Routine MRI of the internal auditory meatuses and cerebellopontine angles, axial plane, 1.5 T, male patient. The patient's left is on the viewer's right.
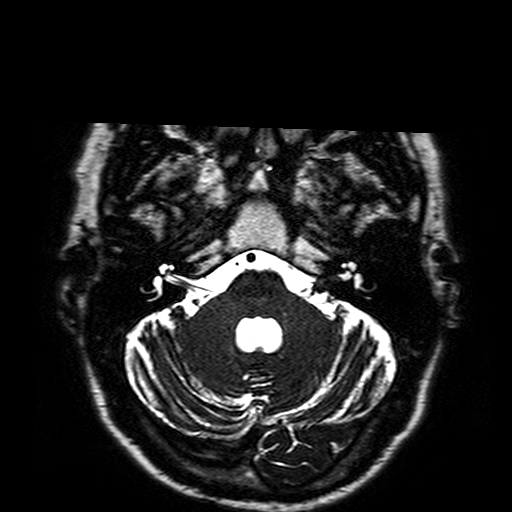
T2-weighted 3D DRIVE, slice 21 of 60 (counted upward, 0.7 mm apart).
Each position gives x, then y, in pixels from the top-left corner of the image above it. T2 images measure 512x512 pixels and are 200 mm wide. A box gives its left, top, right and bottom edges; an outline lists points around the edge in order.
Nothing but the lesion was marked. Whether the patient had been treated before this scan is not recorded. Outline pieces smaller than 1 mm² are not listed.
Left vestibular schwannoma: box {"x1": 314, "y1": 276, "x2": 341, "y2": 292}. On this slice it is 11 mm along its longest axis and 5.4 mm across. Its signal is lower than that of CSF on this sequence.
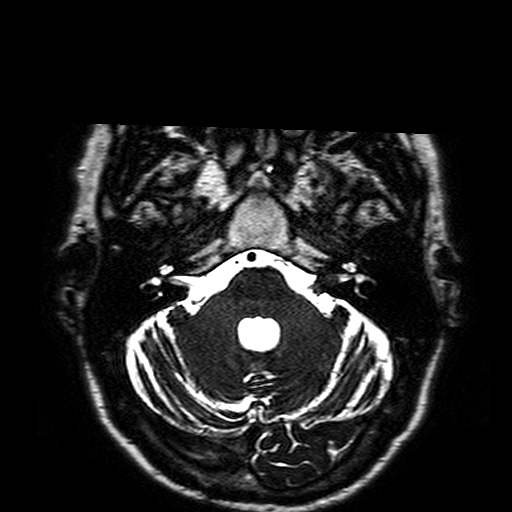
Slice 23 of 60, 1.4 mm higher.
Schwannoma, box {"x1": 315, "y1": 275, "x2": 338, "y2": 292}. On this slice it is 10 mm along its longest axis and 6.2 mm across. Compared with the bright fluid it appears gray.
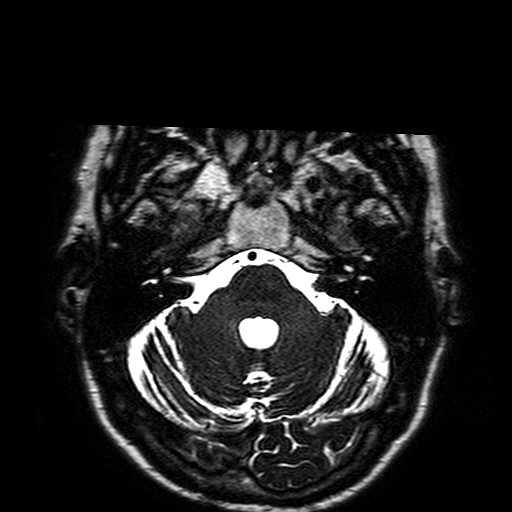
Slice 25 of 60, 1.4 mm higher.
Schwannoma, box {"x1": 315, "y1": 276, "x2": 337, "y2": 290}. On this slice it is 9.5 mm along its longest axis and 5 mm across. Compared with the bright fluid it appears gray.
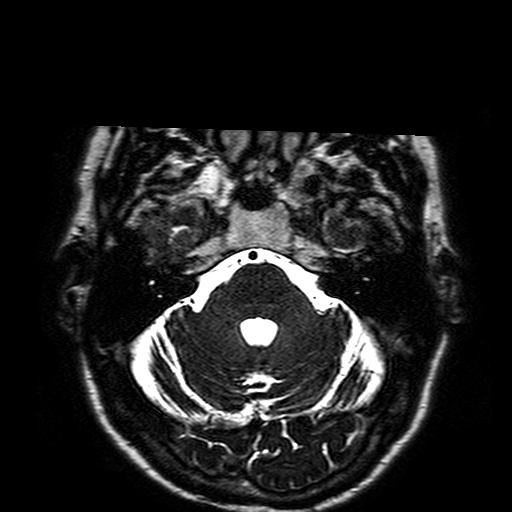
Slice 27 of 60, 1.4 mm higher.
Schwannoma, box {"x1": 319, "y1": 275, "x2": 341, "y2": 288}. On this slice it is 9 mm along its longest axis and 5.2 mm across. Its signal is lower than that of CSF on this sequence. This slice clips the upper edge of the tumor.
These levels pass through most of a left vestibular schwannoma that spans 5.6 mm from bottom to top.